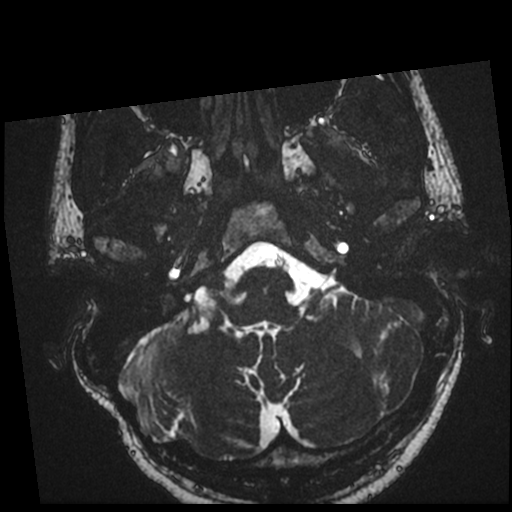
Axial 1.5 T MRI through the temporal bones and posterior fossa of a man; standard radiological display.
Heavily T2-weighted 3D FIESTA, slice 24 of 84 (counted upward, 0.4 mm apart).
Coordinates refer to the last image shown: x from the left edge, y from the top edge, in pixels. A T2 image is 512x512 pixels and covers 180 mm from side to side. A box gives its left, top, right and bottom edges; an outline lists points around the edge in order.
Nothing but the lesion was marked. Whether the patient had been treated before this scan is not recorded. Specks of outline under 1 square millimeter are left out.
Vestibular schwannoma on the right, outline (225, 274), (209, 281), (208, 286), (197, 289), (195, 301), (199, 307), (199, 318), (193, 326), (188, 327), (186, 330), (188, 334), (199, 334), (210, 329), (210, 324), (214, 321), (217, 311), (213, 296), (225, 289), (227, 281). On this slice it is 25 mm along its longest axis and 11 mm across.
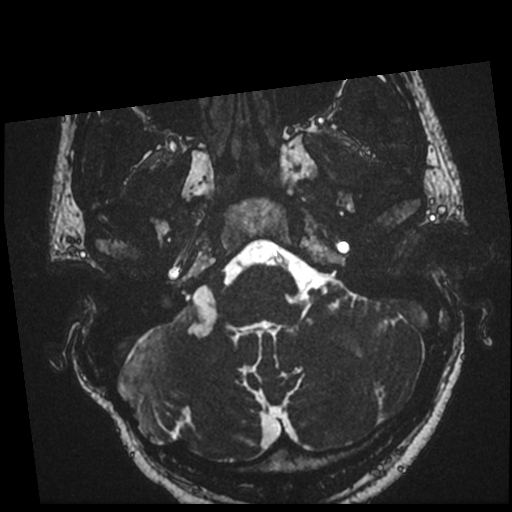
1.2 mm higher: slice 27/84.
Tumor: outline (224, 272), (220, 272), (206, 281), (206, 284), (196, 289), (193, 294), (193, 302), (197, 307), (196, 318), (186, 329), (186, 333), (196, 339), (207, 337), (218, 318), (216, 297), (220, 296), (221, 292), (225, 290), (223, 279), (226, 274). On this slice it is 26 mm along its longest axis and 11 mm across.
These levels pass through the lower part of the tumor, which is 15 mm tall in all.